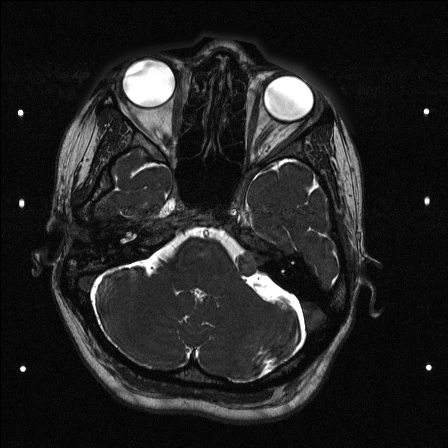
Axial MRI of the head at 1.5 T in a 41-year-old woman, acquired for Gamma Knife radiosurgery planning. The patient's right is on the left of the image.
Heavily T2-weighted 3D CISS image, slice 17/80 from the bottom; slice spacing 1.5 mm.
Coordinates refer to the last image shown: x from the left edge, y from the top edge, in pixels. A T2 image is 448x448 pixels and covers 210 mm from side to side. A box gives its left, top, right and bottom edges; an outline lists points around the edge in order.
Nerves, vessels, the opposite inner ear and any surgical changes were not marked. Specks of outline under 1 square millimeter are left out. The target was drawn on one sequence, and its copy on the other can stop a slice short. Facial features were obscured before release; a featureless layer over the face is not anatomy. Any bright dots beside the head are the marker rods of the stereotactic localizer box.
Left vestibular schwannoma: box {"left": 237, "top": 252, "right": 266, "bottom": 277}. Longest in-plane diameter 14 mm, perpendicular width 11 mm. Its signal is lower than that of CSF on this sequence.
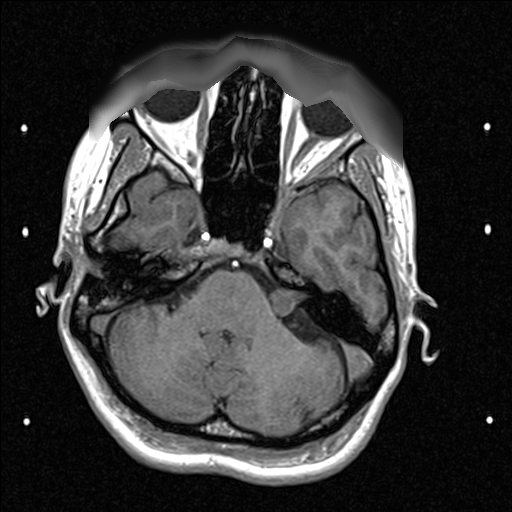
T1-weighted image at about the same level (slice 37 of 120).
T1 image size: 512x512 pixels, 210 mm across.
Schwannoma, box {"left": 271, "top": 287, "right": 304, "bottom": 316}. Longest in-plane diameter 14 mm, perpendicular width 11 mm.
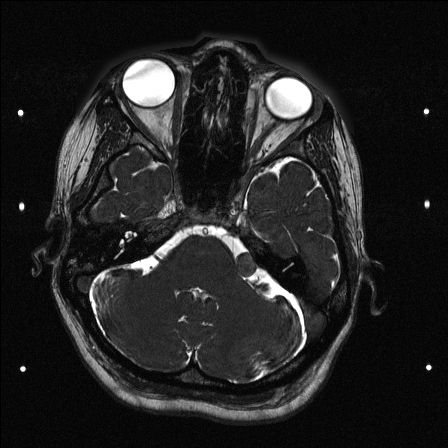
Slice 18 of 80, heavily T2-weighted 3D CISS.
Schwannoma, box {"left": 236, "top": 252, "right": 256, "bottom": 277}. Longest in-plane diameter 12 mm, perpendicular width 10 mm. Its signal is lower than that of CSF on this sequence.
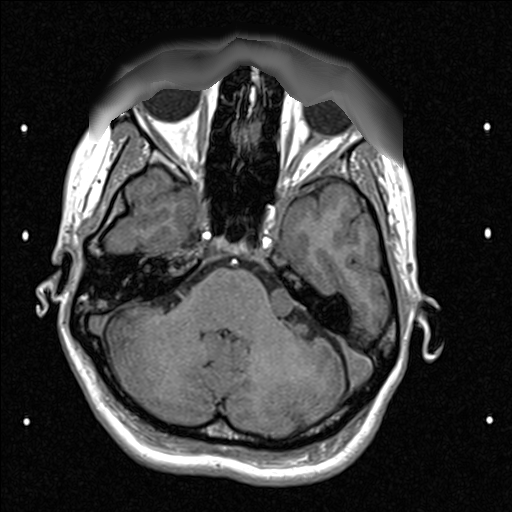
T1-weighted image at about the same level (slice 38 of 120).
Schwannoma, box {"left": 270, "top": 287, "right": 293, "bottom": 317}. Longest in-plane diameter 12 mm, perpendicular width 10 mm.
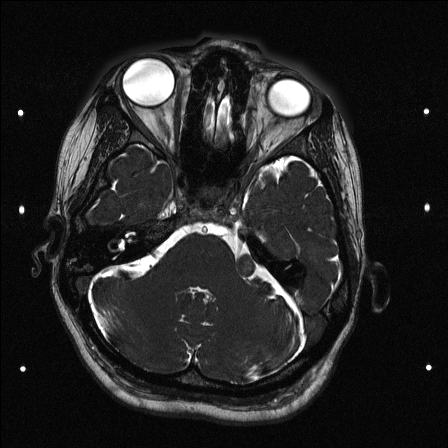
Slice 19 of 80, heavily T2-weighted 3D CISS.
Schwannoma, box {"left": 235, "top": 254, "right": 256, "bottom": 277}. Longest in-plane diameter 11 mm, perpendicular width 10 mm. Compared with the bright fluid it appears gray.
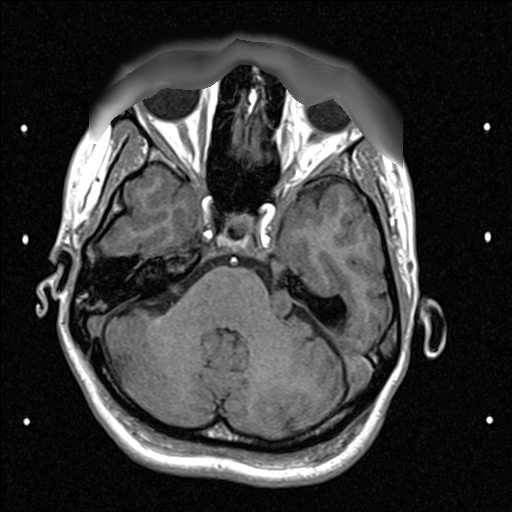
T1-weighted image at about the same level (slice 39 of 120).
Schwannoma, box {"left": 269, "top": 289, "right": 293, "bottom": 316}. Longest in-plane diameter 11 mm, perpendicular width 10 mm.
These levels pass through the middle part of the tumor, which is 10 mm tall in all.